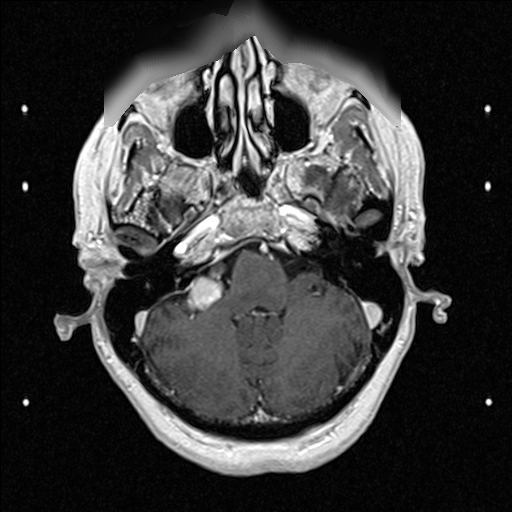
68-year-old female patient. Axial 1.5 T MRI through the skull base and posterior fossa, done to plan Gamma Knife treatment; right side of the patient on the left.
Post-gadolinium T1-weighted, slice 35 of 120 (counted upward, 1.5 mm apart).
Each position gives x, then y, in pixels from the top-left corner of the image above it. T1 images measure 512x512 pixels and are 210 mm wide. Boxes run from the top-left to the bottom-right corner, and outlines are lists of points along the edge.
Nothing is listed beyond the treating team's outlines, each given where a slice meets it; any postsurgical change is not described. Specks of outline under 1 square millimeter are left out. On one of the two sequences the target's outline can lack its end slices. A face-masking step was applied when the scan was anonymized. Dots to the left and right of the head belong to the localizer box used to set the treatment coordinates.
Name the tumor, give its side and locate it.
There is a right-sided acoustic neuroma (vestibular schwannoma), outline [224,263], [226,266], [226,270], [220,281], [223,286], [221,297], [205,311], [197,308], [194,310], [191,309], [187,303], [194,280], [201,276], [208,277], [209,269], [212,266]. On this slice it is 23 mm along its longest axis and 13 mm across. The enhancement is patchy, and part of the lesion stays darker.
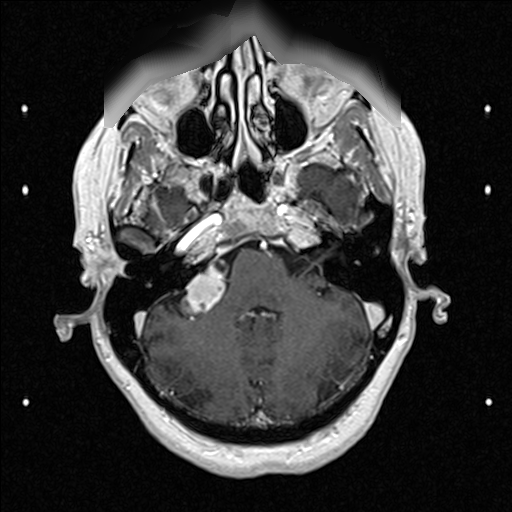
Next slice up, post-gadolinium T1-weighted (36 of 120).
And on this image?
Schwannoma, outline [182,313], [180,301], [187,294], [185,289], [188,284], [212,261], [218,259], [227,262], [229,265], [225,276], [225,289], [219,301], [206,314], [203,312], [191,316]. On this slice it is 28 mm along its longest axis and 14 mm across. The enhancement is patchy, and part of the lesion stays darker.
These levels pass through the lower part of the tumor, which is 20 mm tall in all.